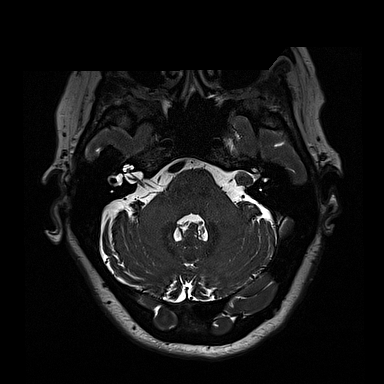
Routine clinical MRI of the inner ear region (axial, 3 T), woman; right side of the patient on the left.
High-resolution T2-weighted (SPACE), slice 37 of 64 (counted upward, 0.5 mm apart).
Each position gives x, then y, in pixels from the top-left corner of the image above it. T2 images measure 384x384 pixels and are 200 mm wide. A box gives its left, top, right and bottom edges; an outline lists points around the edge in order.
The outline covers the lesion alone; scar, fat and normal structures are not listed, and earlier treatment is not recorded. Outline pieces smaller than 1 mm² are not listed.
On the patient's left side there is a vestibular schwannoma (acoustic neuroma): outline (235 175), (235 182), (239 186), (249 186), (249 185), (253 184), (252 177), (250 177), (246 173), (240 172). On this slice it is 10 mm along its longest axis and 7.6 mm across. Compared with the bright fluid it appears gray.
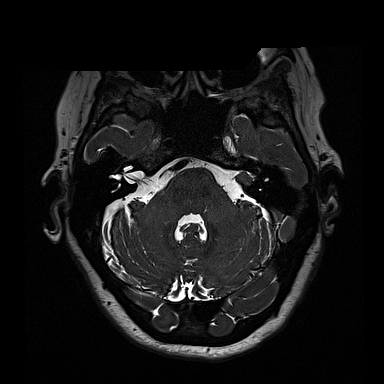
Slice 39 of 64, 1 mm higher.
The tumor on this image: outline (235 176), (236 181), (241 186), (251 186), (252 185), (252 179), (248 175), (247 172), (240 172), (239 174), (237 174). On this slice it is 9.9 mm along its longest axis and 7.8 mm across. Compared with the bright fluid it appears gray.
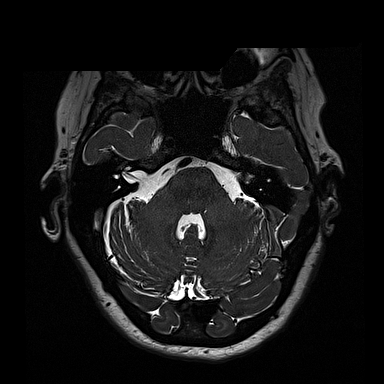
Slice 41 of 64, 1 mm higher.
The tumor on this image: box {"x1": 240, "y1": 174, "x2": 252, "y2": 182}. On this slice it is 6.4 mm along its longest axis and 3.8 mm across.
These levels pass through the upper part of the tumor, which is 7 mm tall in all.